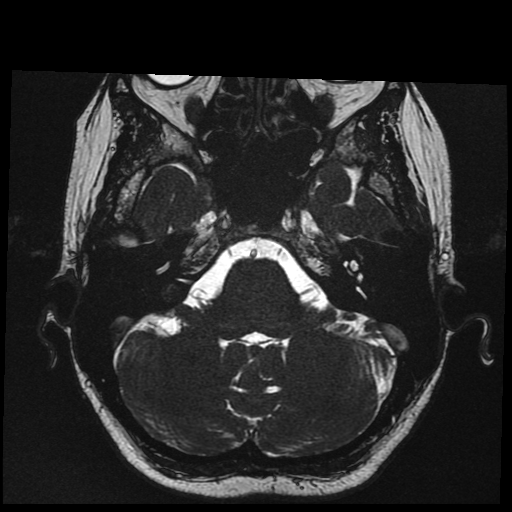
Routine clinical MRI of the inner ear region (axial, 1.5 T), female patient; right side of the patient on the left.
Slice 26 of 72, FIESTA (0.5 mm spacing, numbered from below).
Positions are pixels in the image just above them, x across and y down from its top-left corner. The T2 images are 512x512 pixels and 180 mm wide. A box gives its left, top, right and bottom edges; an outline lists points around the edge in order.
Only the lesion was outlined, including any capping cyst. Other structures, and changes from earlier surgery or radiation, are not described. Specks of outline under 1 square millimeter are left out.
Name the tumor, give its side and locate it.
Vestibular schwannoma (acoustic neuroma) on the right, box [195, 292, 201, 298]. On this slice it is 2.2 mm along its longest axis and 2.2 mm across. This is the lowest slice with a tumor outline.
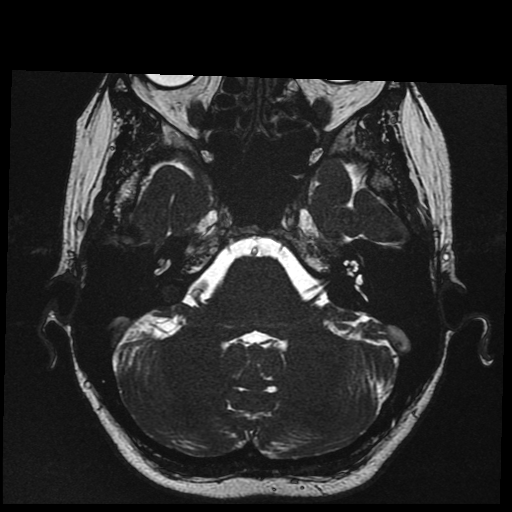
Slice 28 of 72, 1 mm higher.
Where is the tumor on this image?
Tumor: box [192, 280, 209, 299]. On this slice it is 8 mm along its longest axis and 4.5 mm across.
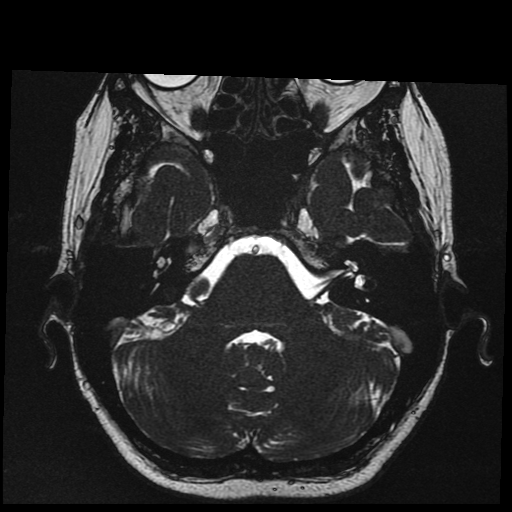
Slice 30 of 72, 1 mm higher.
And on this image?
Tumor: outline (206, 276), (198, 276), (190, 282), (190, 287), (187, 289), (188, 295), (190, 297), (198, 297), (199, 295), (205, 294), (207, 292), (207, 290), (208, 290), (208, 278). On this slice it is 9.2 mm along its longest axis and 6.8 mm across. Compared with the bright fluid it appears gray.
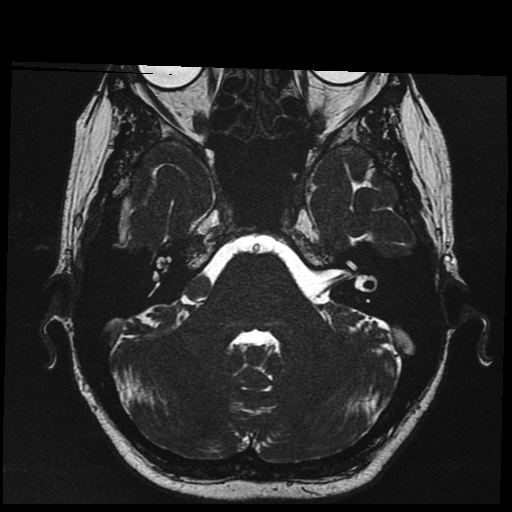
Slice 32 of 72, 1 mm higher.
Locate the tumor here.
Tumor: outline (206, 276), (198, 276), (188, 283), (187, 290), (186, 290), (186, 296), (190, 300), (195, 300), (196, 298), (203, 298), (204, 296), (206, 296), (209, 293), (209, 291), (210, 291), (210, 282). On this slice it is 10 mm along its longest axis and 8 mm across.
These levels pass through the lower part of a right vestibular schwannoma (acoustic neuroma) that spans 13 mm from bottom to top.